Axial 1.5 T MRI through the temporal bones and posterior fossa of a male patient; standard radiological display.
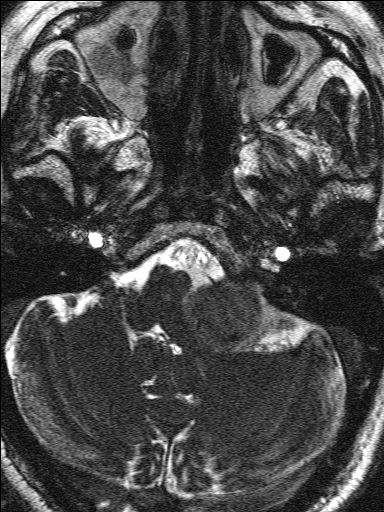
Heavily T2-weighted 3D CISS image, slice 10/40 from the bottom; slice spacing 0.9 mm.
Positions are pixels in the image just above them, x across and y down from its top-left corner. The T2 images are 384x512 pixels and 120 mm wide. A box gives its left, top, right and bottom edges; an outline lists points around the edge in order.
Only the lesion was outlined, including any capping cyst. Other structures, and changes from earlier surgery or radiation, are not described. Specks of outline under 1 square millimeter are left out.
On the patient's left side there is a vestibular schwannoma: box {"x1": 182, "y1": 280, "x2": 263, "y2": 350}. It measures 26 x 23 mm on this slice (longest diameter and the width at right angles to it). It is darker than the cerebrospinal fluid.
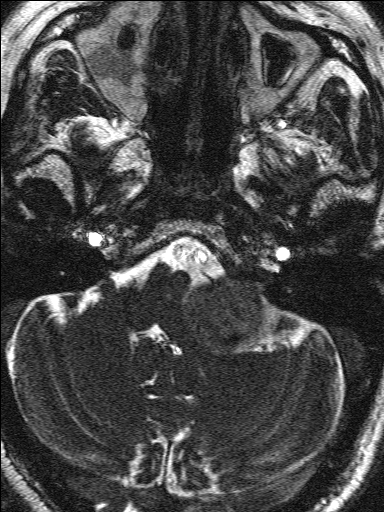
Slice 11 of 40.
Schwannoma, box {"x1": 183, "y1": 278, "x2": 263, "y2": 353}. It measures 26 x 25 mm on this slice (longest diameter and the width at right angles to it). Compared with the bright fluid it appears gray.
These levels pass through the lower part of the tumor, which is 34 mm tall in all.